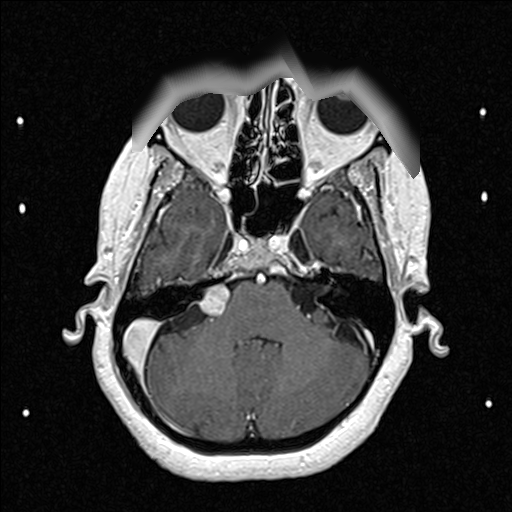
MRI through the posterior fossa, axial plane, 1.5 T. 74-year-old woman; planning study for stereotactic radiosurgery. Anterior is up and the patient's left is on the viewer's right.
Post-gadolinium T1-weighted, slice 49 of 160 (counted upward, 1 mm apart).
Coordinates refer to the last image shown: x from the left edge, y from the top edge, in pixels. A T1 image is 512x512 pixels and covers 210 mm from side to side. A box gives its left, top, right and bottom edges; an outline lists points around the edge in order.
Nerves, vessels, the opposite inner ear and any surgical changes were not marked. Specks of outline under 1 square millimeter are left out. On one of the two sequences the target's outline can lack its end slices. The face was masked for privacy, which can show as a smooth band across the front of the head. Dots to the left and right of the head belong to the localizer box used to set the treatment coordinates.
Right vestibular schwannoma: box [200, 285, 230, 316]. On this slice it is 14 mm along its longest axis and 11 mm across. It enhances strongly and fairly evenly.
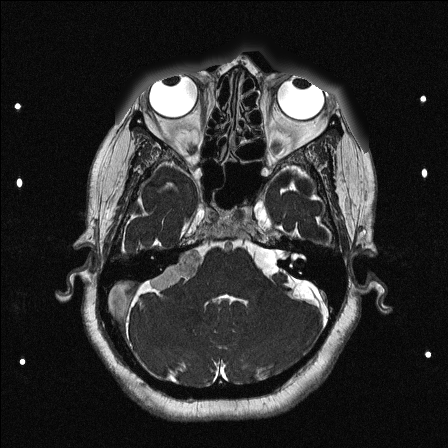
Nearly the same level, thin-slice T2-weighted CISS, slice 51/80.
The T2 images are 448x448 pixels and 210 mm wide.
The tumor on this image: box [175, 250, 201, 277]. On this slice it is 14 mm along its longest axis and 11 mm across. Compared with the bright fluid it appears gray.
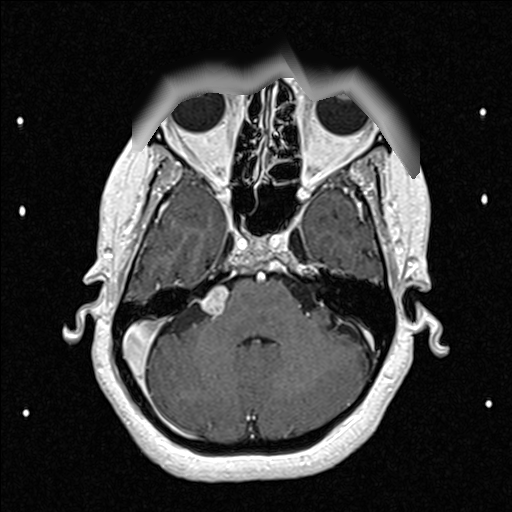
Slice 50 of 160, post-gadolinium T1-weighted.
The tumor on this image: box [200, 286, 229, 316]. On this slice it is 13 mm along its longest axis and 10 mm across. It enhances strongly and fairly evenly.
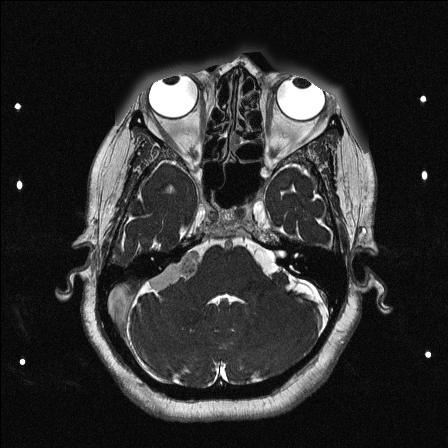
Nearly the same level, thin-slice T2-weighted CISS, slice 52/80.
The tumor on this image: box [175, 250, 201, 277]. On this slice it is 13 mm along its longest axis and 11 mm across. It is darker than the cerebrospinal fluid.
These levels pass through the middle part of a right vestibular schwannoma that spans 11 mm from bottom to top.